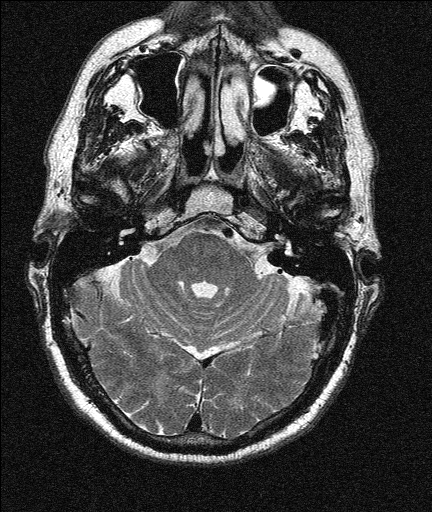
Routine clinical MRI of the inner ear region (axial, 1.5 T), man; right side of the patient on the left.
Thin-slice T2-weighted image, slice 8/15 from the bottom; slice spacing 2.2 mm.
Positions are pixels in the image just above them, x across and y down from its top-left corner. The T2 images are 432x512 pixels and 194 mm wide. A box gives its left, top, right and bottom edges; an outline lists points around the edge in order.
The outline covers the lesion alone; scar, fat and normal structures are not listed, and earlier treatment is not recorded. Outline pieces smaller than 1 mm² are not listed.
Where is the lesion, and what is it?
Left vestibular schwannoma: box {"x1": 273, "y1": 241, "x2": 283, "y2": 249}. On this slice it is 5 mm along its longest axis and 4.6 mm across. The tumor's outline begins on this slice and continues upward.
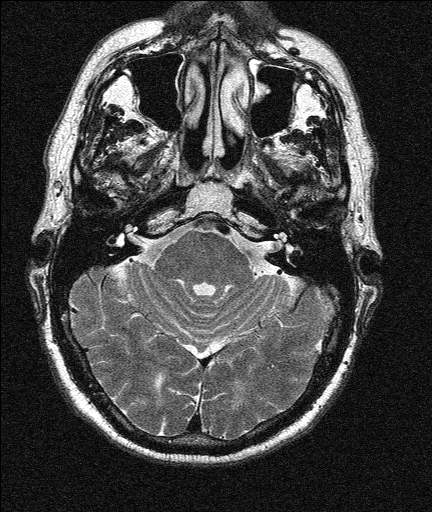
Slice 9 of 15.
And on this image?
Tumor: box {"x1": 273, "y1": 243, "x2": 280, "y2": 250}. On this slice it is 4.1 mm along its longest axis and 3.8 mm across. The tumor's outline ends on this slice.
The tumor is at its widest on slice 8: 5 x 4.6 mm. Over all slices it is 4.4 mm tall, with a volume of 0.05 cm³.